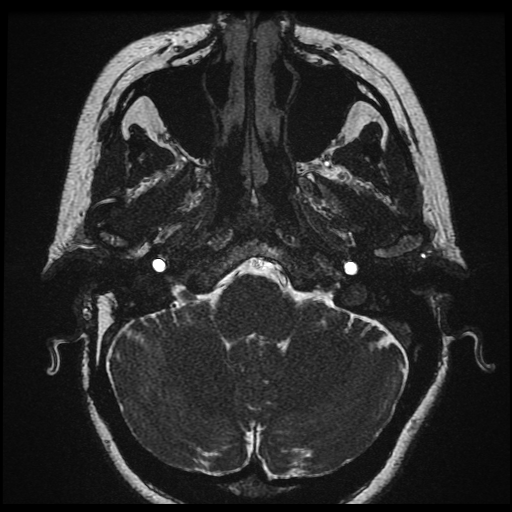
Routine clinical MRI of the inner ear region (axial, 1.5 T), female patient; right side of the patient on the left.
Heavily T2-weighted 3D FIESTA image, slice 26/84 from the bottom; slice spacing 0.5 mm.
Findings:
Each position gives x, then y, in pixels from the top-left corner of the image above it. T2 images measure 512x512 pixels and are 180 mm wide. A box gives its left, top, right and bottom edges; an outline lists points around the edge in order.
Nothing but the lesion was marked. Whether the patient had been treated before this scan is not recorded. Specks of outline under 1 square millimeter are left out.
On the patient's right side there is an acoustic neuroma (vestibular schwannoma): box {"x1": 179, "y1": 291, "x2": 196, "y2": 302}. Longest in-plane diameter 6.2 mm, perpendicular width 3.9 mm.
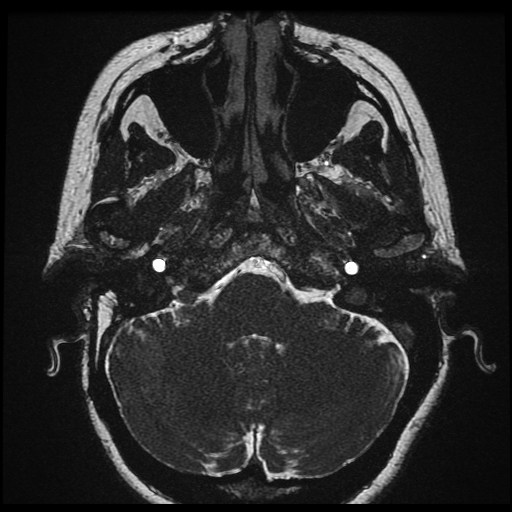
Slice 28 of 84, 1 mm higher.
The tumor on this image: outline (178 292), (178 295), (181 297), (181 301), (183 303), (187 303), (188 305), (194 304), (196 302), (196 298), (198 297), (198 294), (196 292), (190 290), (189 288), (184 288). Longest in-plane diameter 7.2 mm, perpendicular width 5.8 mm. Its signal is lower than that of CSF on this sequence.
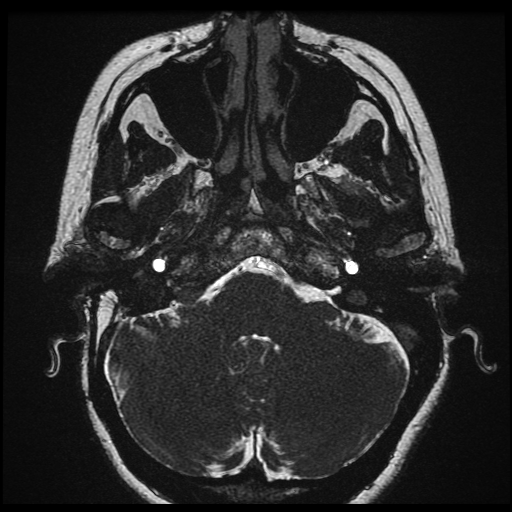
Slice 30 of 84, 1 mm higher.
The tumor on this image: outline (169 283), (169 287), (175 294), (175 299), (179 303), (187 306), (191 306), (195 302), (195 299), (199 297), (209 286), (207 282), (194 282), (185 285), (180 285), (175 281), (171 281). Longest in-plane diameter 14 mm, perpendicular width 9.2 mm.
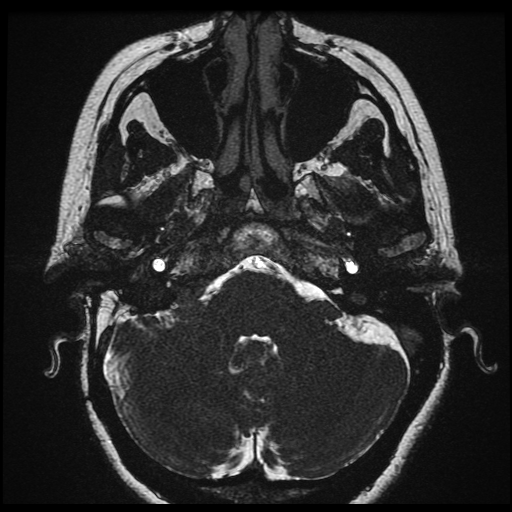
Slice 32 of 84, 1 mm higher.
The tumor on this image: outline (210 280), (208 278), (202 278), (196 282), (190 282), (185 285), (172 284), (172 287), (170 288), (170 293), (182 307), (189 307), (197 303), (197 298), (203 293), (205 286), (210 282). Longest in-plane diameter 15 mm, perpendicular width 9.5 mm.
IMPRESSION:
These levels pass through the lower part of a right acoustic neuroma (vestibular schwannoma) that spans 20 mm from bottom to top.